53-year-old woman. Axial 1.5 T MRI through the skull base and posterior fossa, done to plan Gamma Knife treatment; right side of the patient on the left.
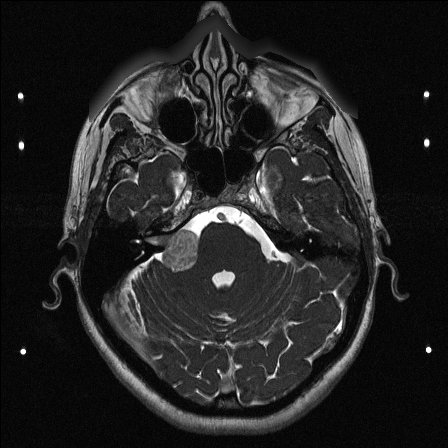
Heavily T2-weighted 3D CISS image, slice 20/80 from the bottom; slice spacing 1.5 mm.
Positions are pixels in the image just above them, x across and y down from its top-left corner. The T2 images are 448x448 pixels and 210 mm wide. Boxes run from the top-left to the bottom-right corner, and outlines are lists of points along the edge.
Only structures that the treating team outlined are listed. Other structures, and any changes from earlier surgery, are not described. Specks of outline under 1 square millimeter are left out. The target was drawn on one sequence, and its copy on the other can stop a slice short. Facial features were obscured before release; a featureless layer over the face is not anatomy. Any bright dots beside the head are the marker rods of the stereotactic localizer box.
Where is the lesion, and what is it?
On the patient's right side there is a vestibular schwannoma (acoustic neuroma): box {"x1": 157, "y1": 230, "x2": 199, "y2": 271}. It measures 22 x 21 mm on this slice (longest diameter and the width at right angles to it). Compared with the bright fluid it appears gray.
This level passes through the middle part of a right vestibular schwannoma (acoustic neuroma) that spans 18 mm from bottom to top.